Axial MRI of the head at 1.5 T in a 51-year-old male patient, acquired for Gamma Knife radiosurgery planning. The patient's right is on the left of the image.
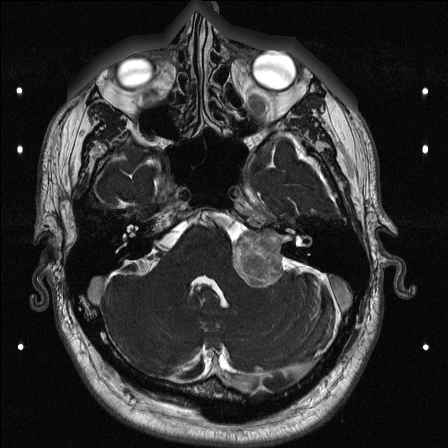
Heavily T2-weighted 3D CISS image, slice 35/80 from the bottom; slice spacing 1.5 mm.
FINDINGS:
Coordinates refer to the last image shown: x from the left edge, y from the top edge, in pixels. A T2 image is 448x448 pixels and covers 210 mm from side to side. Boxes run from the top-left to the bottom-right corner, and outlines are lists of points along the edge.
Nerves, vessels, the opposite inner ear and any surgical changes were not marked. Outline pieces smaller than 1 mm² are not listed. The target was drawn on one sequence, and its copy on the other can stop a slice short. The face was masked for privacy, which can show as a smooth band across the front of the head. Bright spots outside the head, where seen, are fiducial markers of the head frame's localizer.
Left vestibular schwannoma (acoustic neuroma): outline (283,237), (286,242), (281,249), (284,268), (281,276), (275,283), (266,287), (249,285), (237,272), (232,263), (232,246), (237,238), (247,229), (270,230). It measures 28 x 27 mm on this slice (longest diameter and the width at right angles to it). Compared with the bright fluid it appears gray.
Cochlea on the left, box (x1=285 y1=228 x2=296 y2=234).
IMPRESSION:
This level passes through the lower part of the tumor, which is 26 mm tall in all.
At their closest over all slices, the outlines of the tumor and the cochlea are 2.4 mm apart.